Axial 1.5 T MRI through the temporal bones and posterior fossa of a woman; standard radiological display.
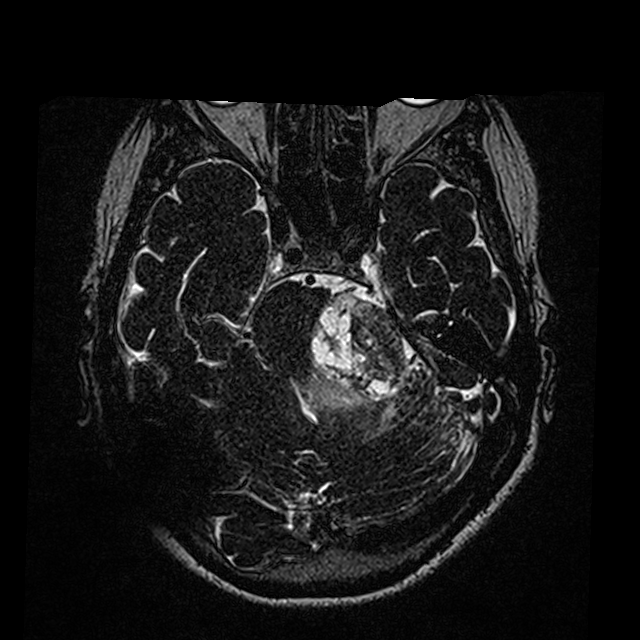
Slice 68 of 104, T2-weighted 3D SPACE (0.6 mm spacing, numbered from below).
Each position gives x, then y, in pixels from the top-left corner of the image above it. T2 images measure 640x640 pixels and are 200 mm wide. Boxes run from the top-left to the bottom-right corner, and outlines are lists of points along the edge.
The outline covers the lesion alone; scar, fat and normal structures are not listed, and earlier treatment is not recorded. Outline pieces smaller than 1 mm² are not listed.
Vestibular schwannoma on the left, box [310, 292, 407, 400]. On this slice it is 37 mm along its longest axis and 28 mm across.
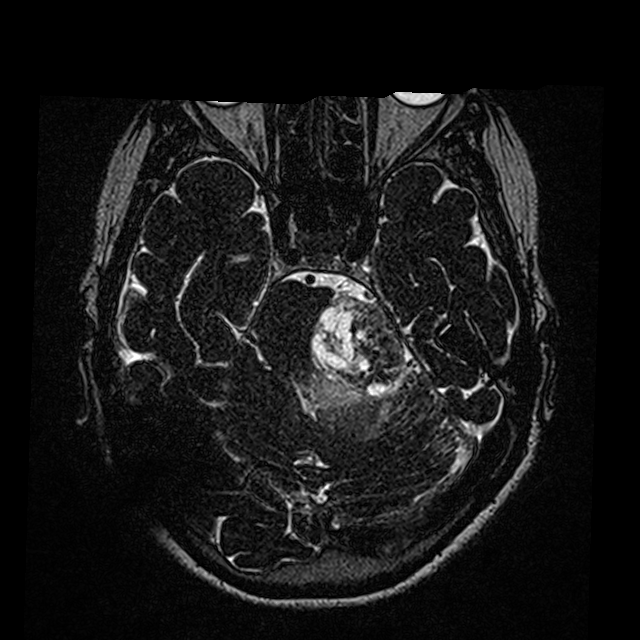
1.2 mm higher: slice 70/104.
Tumor: box [311, 297, 407, 397]. On this slice it is 35 mm along its longest axis and 29 mm across.
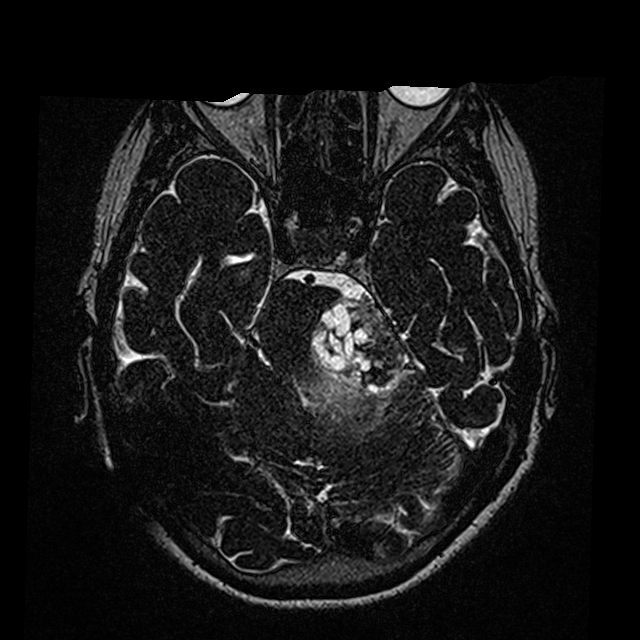
1.2 mm higher: slice 72/104.
Tumor: box [310, 295, 406, 401]. On this slice it is 35 mm along its longest axis and 28 mm across.
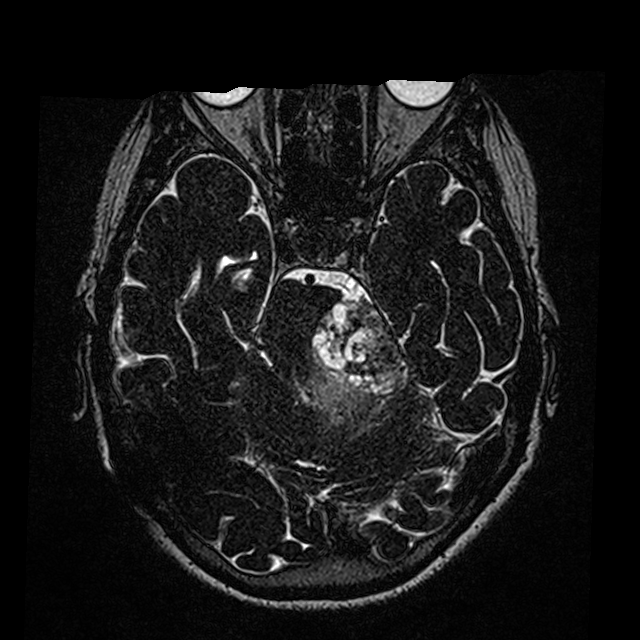
1.2 mm higher: slice 74/104.
Tumor: box [311, 298, 408, 397]. On this slice it is 34 mm along its longest axis and 26 mm across.
These levels pass through the upper part of the tumor, which is 44 mm tall in all.